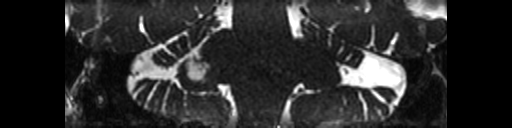
Routine MRI of the internal auditory meatuses and cerebellopontine angles, coronal plane, 1.5 T, man. The patient's left is on the viewer's right. These are multiplanar reformats.
High-resolution T2-weighted (CISS), slice 66 of 75 (counted from the front, 0.4 mm apart).
FINDINGS:
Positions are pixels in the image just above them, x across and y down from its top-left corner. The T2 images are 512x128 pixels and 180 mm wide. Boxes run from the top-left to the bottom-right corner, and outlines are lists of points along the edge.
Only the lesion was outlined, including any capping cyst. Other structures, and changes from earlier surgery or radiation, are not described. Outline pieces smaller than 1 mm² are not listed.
There is a right-sided acoustic neuroma (vestibular schwannoma), box (x1=177 y1=56 x2=218 y2=84). Longest in-plane diameter 15 mm, perpendicular width 11 mm. It is darker than the cerebrospinal fluid.
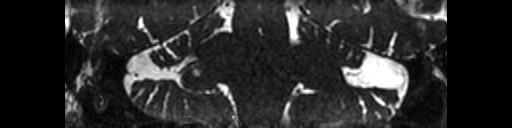
Slice 69 of 75, 1.2 mm further back.
The tumor on this image: box (x1=182 y1=63 x2=210 y2=82). Longest in-plane diameter 11 mm, perpendicular width 9.7 mm.
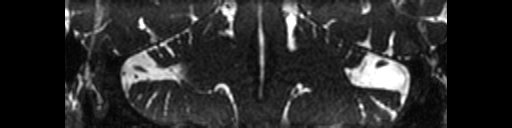
Slice 72 of 75, 1.2 mm further back.
The tumor on this image: box (x1=190 y1=72 x2=200 y2=75). Longest in-plane diameter 3.6 mm, perpendicular width 1.5 mm.
Summary:
These levels pass through the back part of a right acoustic neuroma (vestibular schwannoma) that spans 24 mm from front to back.